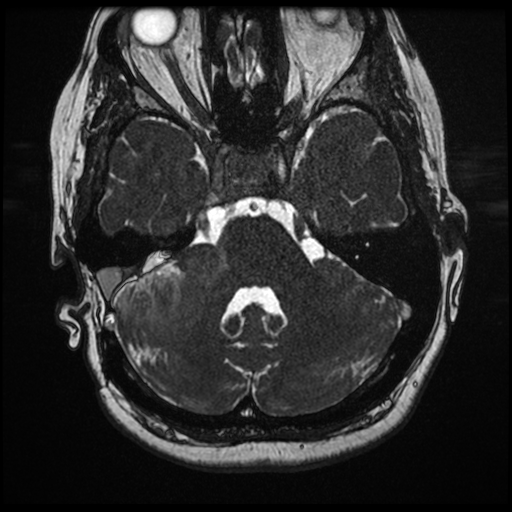
Routine clinical MRI of the inner ear region (axial, 1.5 T), woman; right side of the patient on the left.
Slice 68 of 116, high-resolution T2-weighted (FIESTA) (0.5 mm spacing, numbered from below).
FINDINGS:
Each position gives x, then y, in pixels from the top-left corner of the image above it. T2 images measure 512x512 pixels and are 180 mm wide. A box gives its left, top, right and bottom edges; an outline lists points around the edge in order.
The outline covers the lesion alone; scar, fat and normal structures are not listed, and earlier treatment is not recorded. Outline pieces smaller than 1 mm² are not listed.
Right vestibular schwannoma (acoustic neuroma): outline (178,252), (178,267), (181,272), (187,272), (189,270), (195,270), (202,273), (215,272), (218,268), (219,256), (213,245), (197,244), (194,246), (186,246), (181,252). It measures 15 x 13 mm on this slice (longest diameter and the width at right angles to it). Its signal is lower than that of CSF on this sequence.
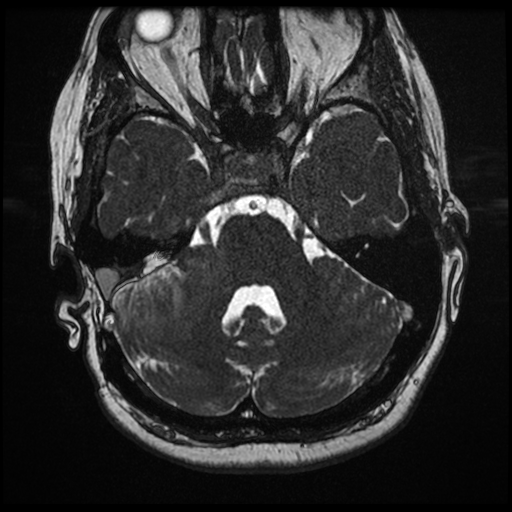
Slice 70 of 116.
Schwannoma, outline (215,248), (209,243), (196,244), (193,247), (185,247), (183,251), (179,254), (177,267), (180,270), (184,271), (202,269), (206,266), (208,262), (211,262), (211,260), (213,259), (213,256), (215,254). It measures 15 x 9.5 mm on this slice (longest diameter and the width at right angles to it). It is darker than the cerebrospinal fluid.
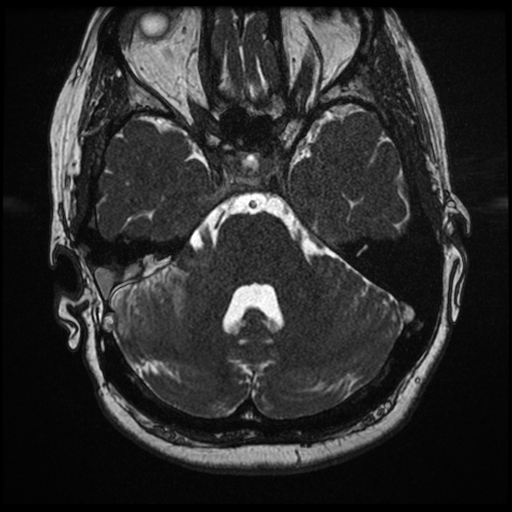
Slice 72 of 116.
Schwannoma, outline (177,257), (177,267), (181,270), (186,270), (186,271), (194,271), (197,268), (208,268), (215,263), (215,253), (210,248), (203,248), (197,252), (192,248), (192,246), (189,243), (186,243), (186,245), (182,248), (180,254). It measures 14 x 11 mm on this slice (longest diameter and the width at right angles to it).
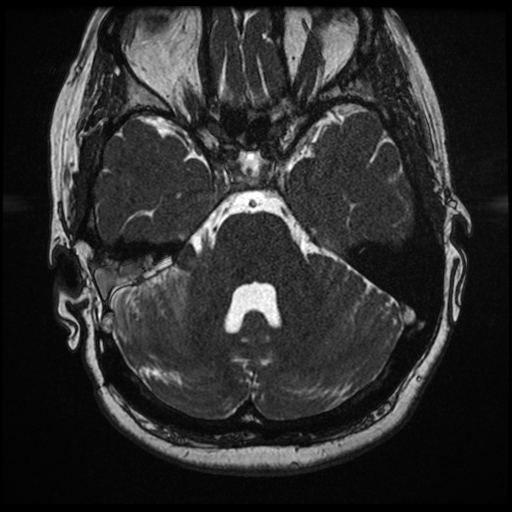
Slice 74 of 116.
Schwannoma, outline (185,244), (185,245), (182,245), (177,250), (177,252), (173,256), (173,261), (177,264), (179,269), (181,269), (182,271), (192,272), (193,270), (197,269), (198,260), (197,260), (197,257), (195,254), (195,248), (191,244). It measures 10 x 8.6 mm on this slice (longest diameter and the width at right angles to it). Compared with the bright fluid it appears gray.
Summary:
These levels pass through the upper part of the tumor, which is 18 mm tall in all.